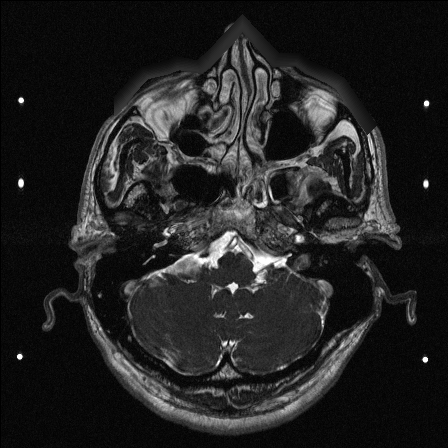
54-year-old male patient. Axial 1.5 T MRI through the skull base and posterior fossa, done to plan Gamma Knife treatment; right side of the patient on the left.
High-resolution T2-weighted (CISS), slice 23 of 80 (counted upward, 1.5 mm apart).
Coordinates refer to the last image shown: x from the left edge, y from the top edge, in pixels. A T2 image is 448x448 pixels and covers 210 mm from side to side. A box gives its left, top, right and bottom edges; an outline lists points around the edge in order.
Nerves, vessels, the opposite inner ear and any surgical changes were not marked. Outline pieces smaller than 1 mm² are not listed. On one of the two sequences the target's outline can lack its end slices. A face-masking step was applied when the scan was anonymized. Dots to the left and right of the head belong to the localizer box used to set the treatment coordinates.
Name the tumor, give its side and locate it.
There is a right-sided vestibular schwannoma, outline (198, 265), (196, 272), (187, 274), (180, 272), (177, 270), (182, 262), (185, 261), (194, 261). It measures 10 x 6.3 mm on this slice (longest diameter and the width at right angles to it). Its signal is lower than that of CSF on this sequence.
This level passes through the lower part of the tumor, which is 20 mm tall in all.